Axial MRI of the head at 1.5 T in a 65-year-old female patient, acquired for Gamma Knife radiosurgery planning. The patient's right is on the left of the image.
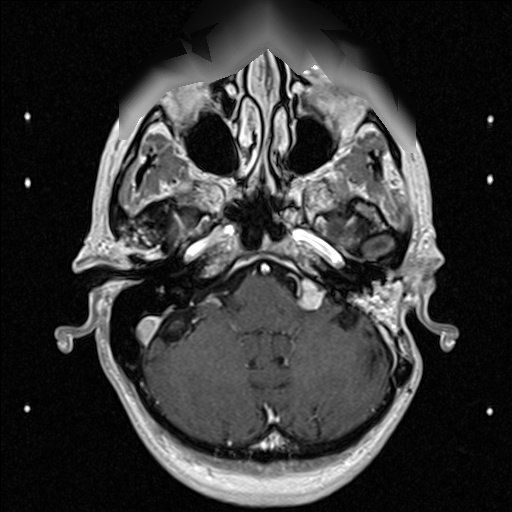
T1-weighted with contrast image, slice 34/120 from the bottom; slice spacing 1.5 mm.
Findings:
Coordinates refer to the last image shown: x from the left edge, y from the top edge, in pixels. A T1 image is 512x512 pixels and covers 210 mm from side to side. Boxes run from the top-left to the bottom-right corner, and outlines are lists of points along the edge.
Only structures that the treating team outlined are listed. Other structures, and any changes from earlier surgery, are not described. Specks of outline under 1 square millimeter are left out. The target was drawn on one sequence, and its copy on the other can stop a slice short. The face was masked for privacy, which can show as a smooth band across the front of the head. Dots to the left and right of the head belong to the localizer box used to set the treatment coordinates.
On the patient's left side there is a vestibular schwannoma: box left=299, top=279, right=326, bottom=310. It measures 13 x 12 mm on this slice (longest diameter and the width at right angles to it). Enhancement is strong and mostly uniform.
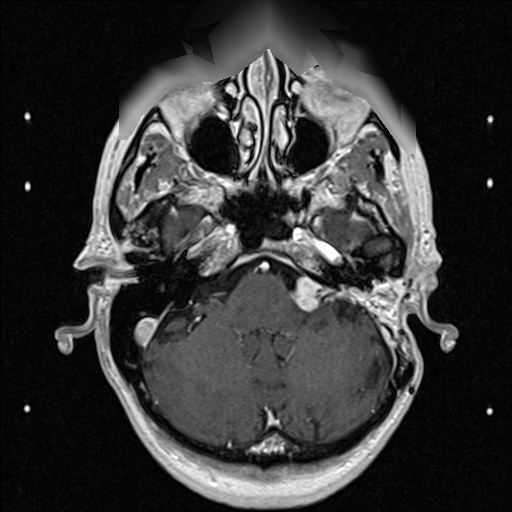
Next slice up, T1-weighted with contrast (35 of 120).
Schwannoma, box left=295, top=276, right=331, bottom=311. It measures 15 x 15 mm on this slice (longest diameter and the width at right angles to it). It enhances and is brighter than brain.
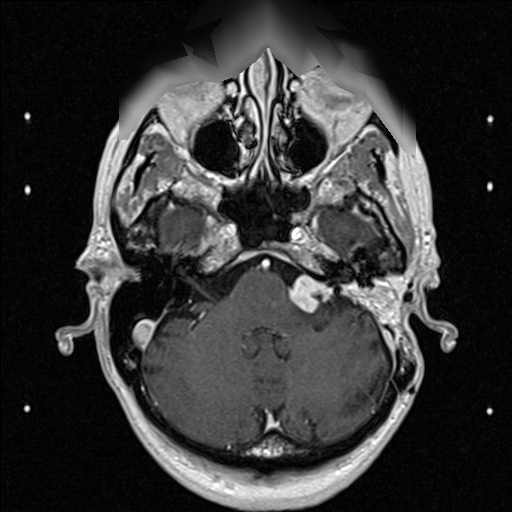
Next slice up, T1-weighted with contrast (36 of 120).
Schwannoma, box left=289, top=275, right=333, bottom=313. It measures 18 x 16 mm on this slice (longest diameter and the width at right angles to it). It enhances and is brighter than brain.
Impression:
These levels pass through the lower part of a left vestibular schwannoma that spans 24 mm from bottom to top.